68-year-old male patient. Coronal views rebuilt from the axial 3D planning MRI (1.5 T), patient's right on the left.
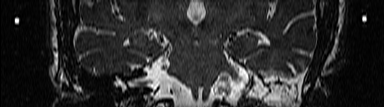
Coronal view, thin-slice T2-weighted TSE.
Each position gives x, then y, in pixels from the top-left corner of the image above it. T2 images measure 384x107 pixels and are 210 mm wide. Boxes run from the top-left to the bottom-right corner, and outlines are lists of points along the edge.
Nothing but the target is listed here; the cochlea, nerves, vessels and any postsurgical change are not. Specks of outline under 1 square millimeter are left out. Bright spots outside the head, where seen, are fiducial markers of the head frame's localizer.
Acoustic neuroma (vestibular schwannoma) on the left, box x1=212, y1=71, x2=232, y2=98. It measures 11 mm from side to side and 15 mm from top to bottom in this plane.
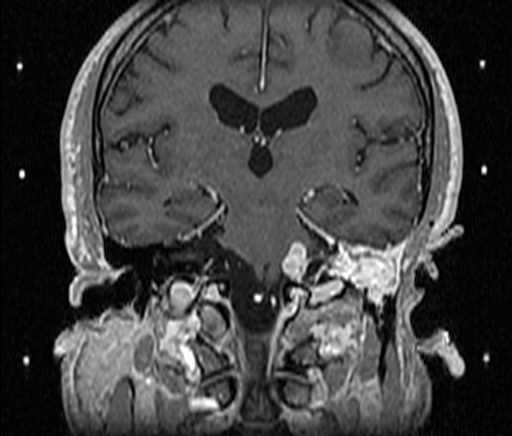
The same plane, post-gadolinium T1-weighted.
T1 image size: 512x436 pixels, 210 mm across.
Schwannoma, box x1=282, y1=240, x2=309, y2=277. It measures 11 mm from side to side and 15 mm from top to bottom in this plane. The lesion enhances.
Overall extent on T1: 13 mm transverse, 13 mm anteroposterior, 15 mm craniocaudal. Volume 0.99 cm³.